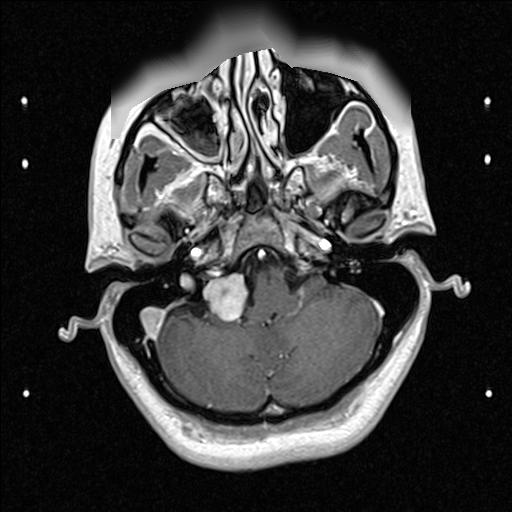
MRI through the posterior fossa, axial plane, 1.5 T. 34-year-old woman; planning study for stereotactic radiosurgery. Anterior is up and the patient's left is on the viewer's right.
Post-gadolinium T1-weighted image, slice 38/120 from the bottom; slice spacing 1.5 mm.
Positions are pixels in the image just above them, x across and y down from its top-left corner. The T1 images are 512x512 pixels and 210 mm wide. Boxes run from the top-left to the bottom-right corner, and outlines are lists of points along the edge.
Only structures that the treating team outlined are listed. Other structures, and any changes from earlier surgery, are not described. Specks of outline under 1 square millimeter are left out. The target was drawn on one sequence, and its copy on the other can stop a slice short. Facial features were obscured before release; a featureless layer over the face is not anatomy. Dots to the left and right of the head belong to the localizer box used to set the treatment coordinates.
On the patient's right side there is a vestibular schwannoma: box (x1=203 y1=274 x2=247 y2=321). It measures 20 x 18 mm on this slice (longest diameter and the width at right angles to it). It enhances and is brighter than brain.
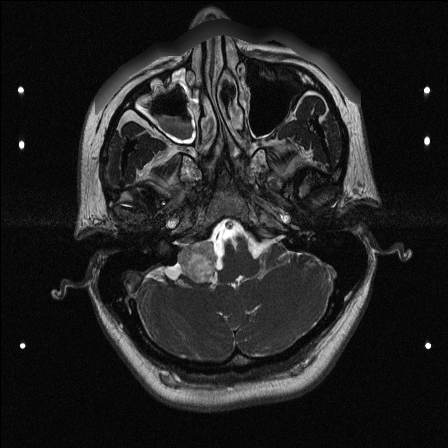
Nearly the same level, high-resolution T2-weighted (CISS), slice 20/80.
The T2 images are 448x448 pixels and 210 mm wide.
The tumor on this image: box (x1=178 y1=241 x2=216 y2=283). It measures 20 x 18 mm on this slice (longest diameter and the width at right angles to it). Compared with the bright fluid it appears gray.
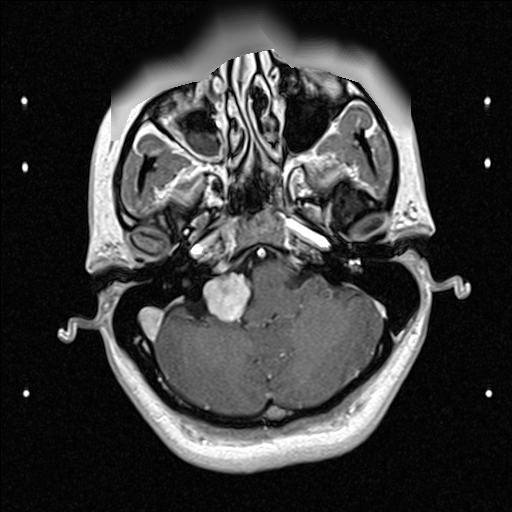
Next slice up, post-gadolinium T1-weighted (39 of 120).
The tumor on this image: box (x1=203 y1=273 x2=250 y2=322). It measures 21 x 19 mm on this slice (longest diameter and the width at right angles to it). Enhancement is strong and mostly uniform.
Cochlea on the right, box (x1=181 y1=263 x2=189 y2=270).
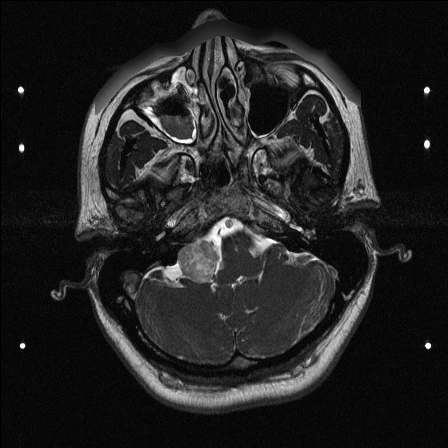
Nearly the same level, high-resolution T2-weighted (CISS), slice 21/80.
The tumor on this image: box (x1=178 y1=240 x2=219 y2=283). It measures 21 x 19 mm on this slice (longest diameter and the width at right angles to it).
Cochlea on the right, box (x1=159 y1=232 x2=165 y2=238).
These levels pass through the lower part of a right vestibular schwannoma that spans 28 mm from bottom to top.
The shortest distance from the tumor to the cochlea, over all slices, is 4.2 mm.